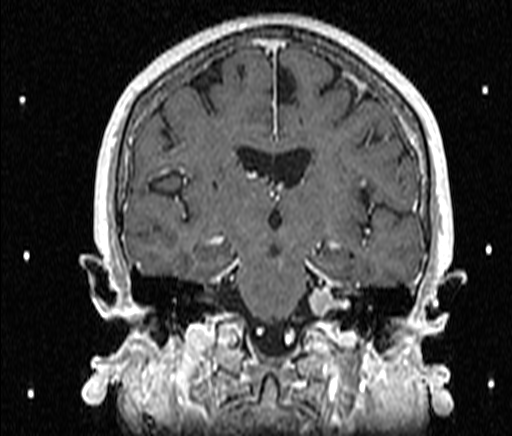
74-year-old female patient. Coronal views rebuilt from the axial 3D planning MRI (1.5 T), patient's right on the left.
Contrast-enhanced T1-weighted, coronal plane 1 of 3, front to back.
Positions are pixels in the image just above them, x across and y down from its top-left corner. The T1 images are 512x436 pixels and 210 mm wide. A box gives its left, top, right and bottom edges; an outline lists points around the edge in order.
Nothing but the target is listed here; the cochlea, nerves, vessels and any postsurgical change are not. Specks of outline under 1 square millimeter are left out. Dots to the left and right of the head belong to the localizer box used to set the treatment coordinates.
Left acoustic neuroma (vestibular schwannoma): box {"x1": 309, "y1": 291, "x2": 348, "y2": 317}. Transverse 16 mm, craniocaudal 11 mm in this plane. Enhancement is strong and mostly uniform.
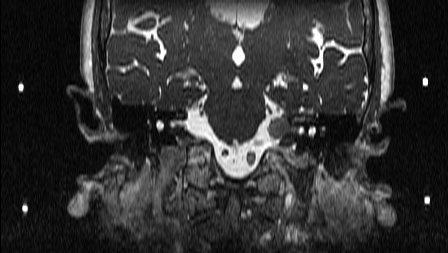
Heavily T2-weighted 3D CISS, same coronal plane.
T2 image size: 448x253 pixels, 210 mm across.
Schwannoma, box {"x1": 268, "y1": 118, "x2": 302, "y2": 141}. Transverse 16 mm, craniocaudal 11 mm in this plane. It is darker than the cerebrospinal fluid.
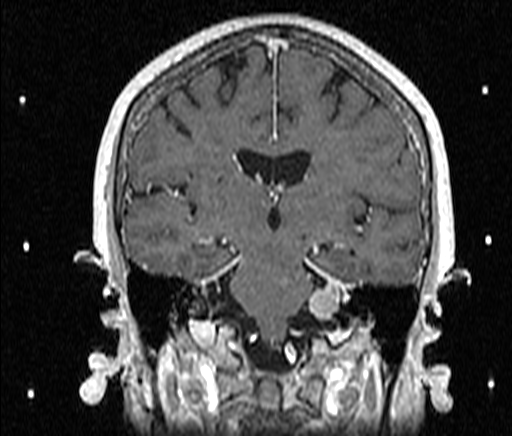
Contrast-enhanced T1-weighted, coronal plane 2 of 3, front to back.
Schwannoma, box {"x1": 309, "y1": 291, "x2": 339, "y2": 320}. Transverse 12 mm, craniocaudal 12 mm in this plane. It enhances strongly and fairly evenly.
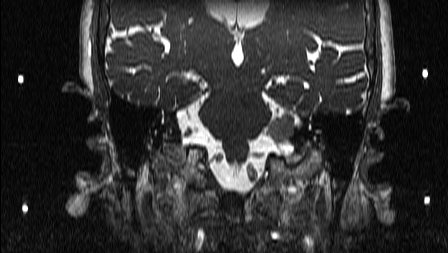
Heavily T2-weighted 3D CISS, same coronal plane.
Schwannoma, box {"x1": 268, "y1": 118, "x2": 294, "y2": 144}. Transverse 12 mm, craniocaudal 12 mm in this plane.
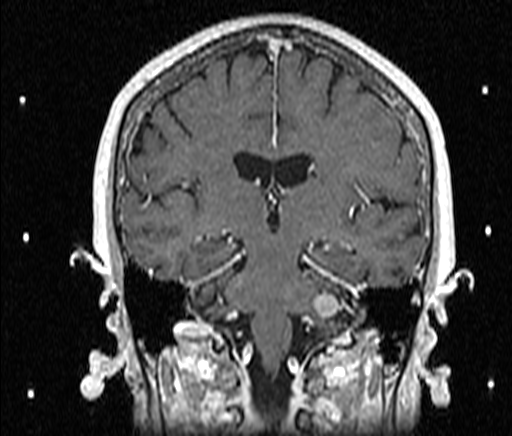
Contrast-enhanced T1-weighted, coronal plane 3 of 3, front to back.
Schwannoma, box {"x1": 314, "y1": 295, "x2": 338, "y2": 317}. Transverse 9.8 mm, craniocaudal 9 mm in this plane. Enhancement is strong and mostly uniform.
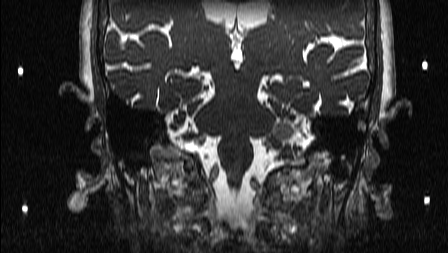
Heavily T2-weighted 3D CISS, same coronal plane.
Schwannoma, box {"x1": 272, "y1": 122, "x2": 293, "y2": 141}. Transverse 9.8 mm, craniocaudal 8.9 mm in this plane. It is darker than the cerebrospinal fluid.
From the outlines on all axial T1 slices, the tumor spans 17 mm from side to side, 16 mm from front to back and 14 mm from bottom to top; its volume is 1.3 cm³.